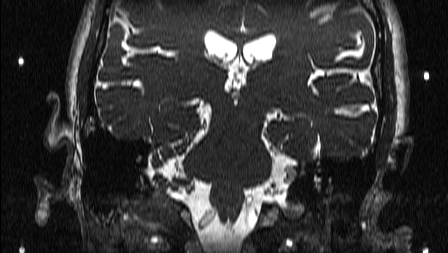
Stereotactic planning MRI (1.5 T), 54-year-old male patient, reformatted in the coronal plane from axial slices. Superior is up; the patient's left is on the viewer's right.
Heavily T2-weighted 3D CISS, coronal plane.
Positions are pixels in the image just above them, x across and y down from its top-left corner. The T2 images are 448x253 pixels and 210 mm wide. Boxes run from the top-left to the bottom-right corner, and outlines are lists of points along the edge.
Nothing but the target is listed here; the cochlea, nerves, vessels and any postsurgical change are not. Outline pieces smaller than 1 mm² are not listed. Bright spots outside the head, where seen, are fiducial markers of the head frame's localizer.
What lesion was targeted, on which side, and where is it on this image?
Left vestibular schwannoma: box {"x1": 273, "y1": 157, "x2": 296, "y2": 188}. Transverse 11 mm, craniocaudal 15 mm in this plane.
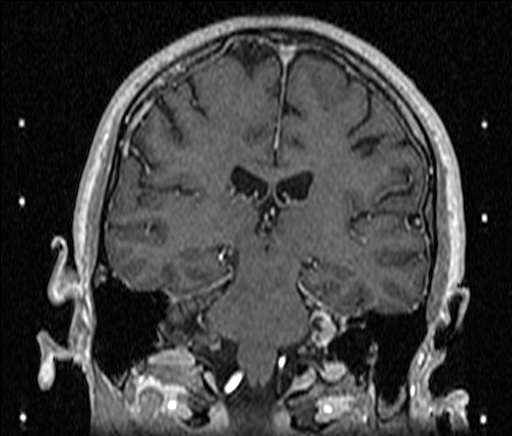
The same plane, contrast-enhanced T1-weighted.
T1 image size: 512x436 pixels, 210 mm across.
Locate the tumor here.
Tumor: box {"x1": 310, "y1": 310, "x2": 336, "y2": 346}. Transverse 11 mm, craniocaudal 15 mm in this plane. It enhances unevenly, with darker areas inside.
From the outlines on all axial T1 slices, the tumor spans 17 mm from side to side, 13 mm from front to back and 16 mm from bottom to top; its volume is 1.0 cm³.